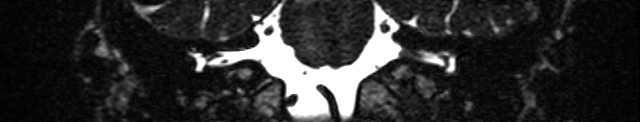
Coronal MRI of the internal auditory canals at 1.5 T in a male patient, from routine clinical care. The patient's right is on the left of the image. The slices were reformatted from a 3D acquisition.
Slice 43 of 88, T2-weighted (0.6 mm spacing, numbered from anterior to posterior).
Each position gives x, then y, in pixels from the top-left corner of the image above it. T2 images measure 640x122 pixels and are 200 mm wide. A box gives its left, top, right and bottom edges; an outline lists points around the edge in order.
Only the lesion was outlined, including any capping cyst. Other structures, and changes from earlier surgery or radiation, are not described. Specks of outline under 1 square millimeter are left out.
On the patient's left side there is a vestibular schwannoma (acoustic neuroma): box left=399, top=49, right=423, bottom=62. It measures 7.8 x 3.6 mm on this slice (longest diameter and the width at right angles to it).
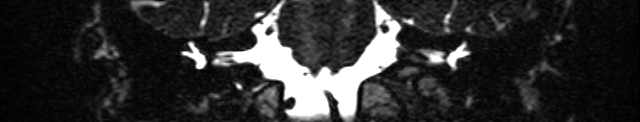
Slice 45 of 88, 1.2 mm further back.
Tumor: outline [396, 53], [397, 58], [403, 61], [411, 61], [414, 63], [425, 63], [429, 60], [427, 56], [422, 54], [420, 48], [405, 46], [405, 47], [398, 47]. It measures 10 x 5.5 mm on this slice (longest diameter and the width at right angles to it). Its signal is lower than that of CSF on this sequence.
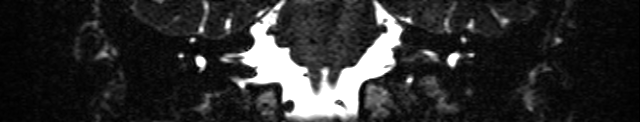
Slice 47 of 88, 1.2 mm further back.
Tumor: outline [392, 48], [395, 62], [397, 63], [404, 63], [404, 64], [432, 63], [432, 59], [427, 55], [423, 54], [422, 48], [416, 48], [414, 46], [398, 46], [396, 48]. It measures 13 x 7.1 mm on this slice (longest diameter and the width at right angles to it).
Largest coronal size 13 x 7.1 mm, anteroposterior extent 9 mm, volume 0.30 cm³ (from the outlines on all slices).